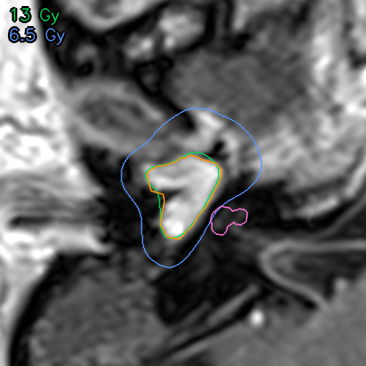
Radiosurgery plan review: outlines and dose lines on magnified axial MRI, field 50 mm wide, radiological orientation. 57-year-old woman.
Contrast-enhanced T1-weighted, lower part of the target.
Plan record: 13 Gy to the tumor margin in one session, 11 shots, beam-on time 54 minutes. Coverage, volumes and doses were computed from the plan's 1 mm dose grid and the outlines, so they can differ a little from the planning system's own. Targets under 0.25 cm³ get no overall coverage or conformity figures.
A right vestibular schwannoma (acoustic neuroma) is outlined in orange. The prescription dose of 13 Gy is drawn in green and the 6.5 Gy isodose in blue. Pink: the right cochlea. The prescription line covers about 98% of the target on this slice.
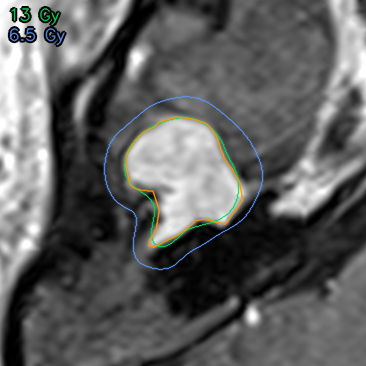
Contrast-enhanced T1-weighted, largest cross-section of the target.
The prescription line covers about 97% of the target on this slice.
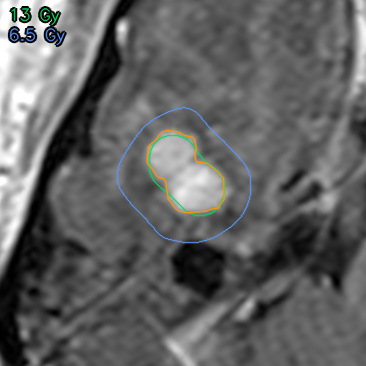
Upper level, contrast-enhanced T1-weighted.
The prescription line covers about 92% of the target on this slice.
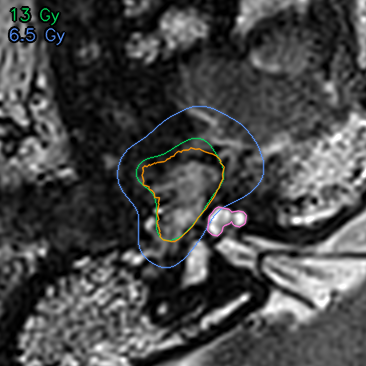
Cochlear level, high-resolution T2-weighted.
Here practically all of the target lies within the prescription isodose. The 6.5 Gy line crosses the cochlea on this slice.
Target 1.4 cm³; prescription isodose volume 1.5 cm³; coverage ~95%; selectivity ~0.92; Paddick conformity index ~0.87; gradient index ~2.6; maximum dose ~28 Gy (prescription at the 46% isodose).
Whole-cochlea dose: mean ~3.8 Gy, maximum ~7.9 Gy.